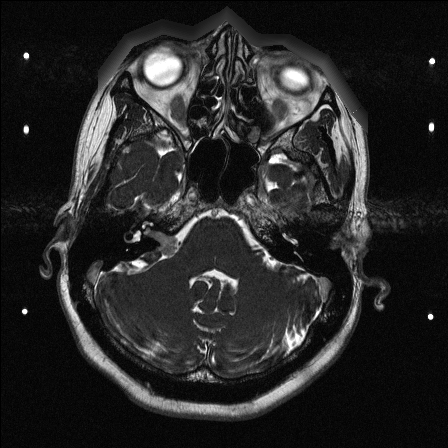
51-year-old woman. Axial 1.5 T MRI through the skull base and posterior fossa, done to plan Gamma Knife treatment; right side of the patient on the left.
Thin-slice T2-weighted CISS, slice 27 of 80 (counted upward, 1.5 mm apart).
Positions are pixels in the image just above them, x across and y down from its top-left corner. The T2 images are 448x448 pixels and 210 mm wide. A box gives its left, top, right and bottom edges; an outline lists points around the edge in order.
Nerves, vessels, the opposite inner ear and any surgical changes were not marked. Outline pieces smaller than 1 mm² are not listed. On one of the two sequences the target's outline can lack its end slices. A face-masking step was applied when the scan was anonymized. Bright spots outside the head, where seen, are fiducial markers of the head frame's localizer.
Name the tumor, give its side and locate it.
There is a right-sided acoustic neuroma (vestibular schwannoma), outline (172, 254), (166, 255), (162, 254), (160, 249), (160, 243), (154, 237), (154, 234), (158, 233), (175, 236), (177, 242), (176, 248). It measures 13 x 9.6 mm on this slice (longest diameter and the width at right angles to it). Compared with the bright fluid it appears gray.
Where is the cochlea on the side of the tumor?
The right cochlea: box [142, 222, 153, 228].
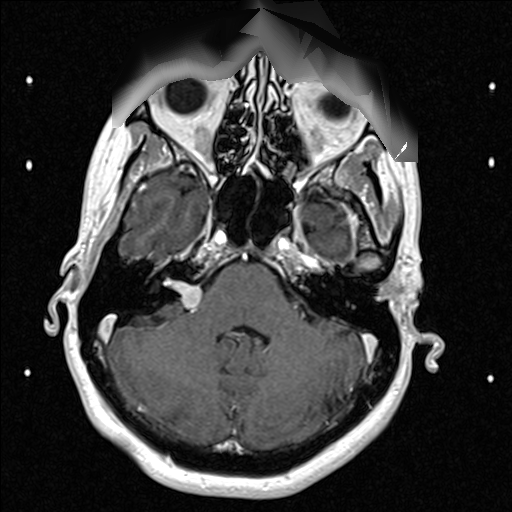
Nearly the same level, contrast-enhanced T1-weighted, slice 40/120.
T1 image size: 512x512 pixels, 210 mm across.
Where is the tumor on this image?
Tumor: outline (172, 284), (174, 282), (184, 283), (192, 286), (199, 286), (202, 292), (201, 299), (197, 306), (196, 308), (187, 309), (184, 306), (181, 300), (181, 294), (173, 288). It measures 14 x 10 mm on this slice (longest diameter and the width at right angles to it). Enhancement is strong and mostly uniform.
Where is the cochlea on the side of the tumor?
The right cochlea: box [161, 270, 173, 277].
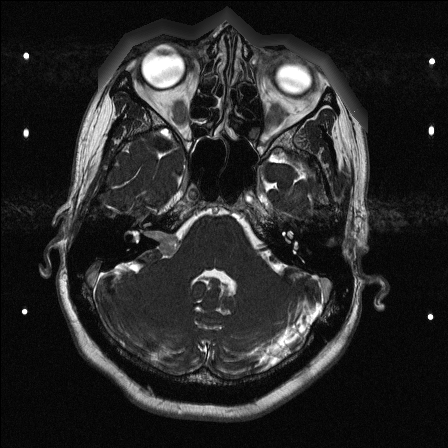
Next slice up, thin-slice T2-weighted CISS (28 of 80).
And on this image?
Tumor: outline (172, 255), (164, 255), (160, 248), (160, 242), (149, 237), (148, 235), (148, 232), (155, 231), (160, 232), (176, 236), (179, 242), (178, 246). It measures 16 x 11 mm on this slice (longest diameter and the width at right angles to it). Its signal is lower than that of CSF on this sequence.
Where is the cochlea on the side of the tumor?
The right cochlea: box [144, 223, 150, 227].
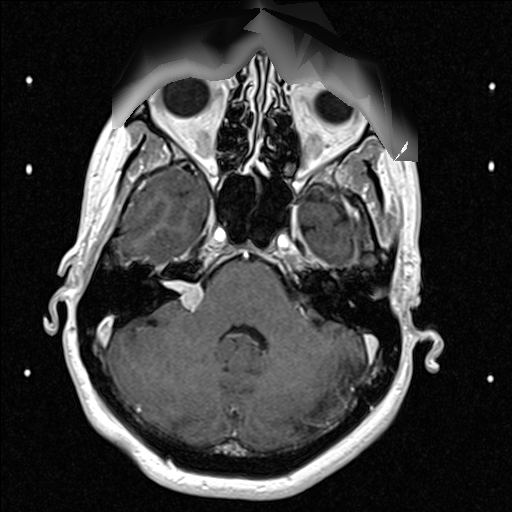
Nearly the same level, contrast-enhanced T1-weighted, slice 41/120.
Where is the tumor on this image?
Tumor: outline (168, 282), (175, 281), (182, 281), (200, 286), (203, 293), (203, 298), (196, 309), (189, 309), (186, 308), (182, 302), (182, 293), (169, 288), (167, 285). It measures 16 x 11 mm on this slice (longest diameter and the width at right angles to it). Enhancement is strong and mostly uniform.
These levels pass through the lower part of the tumor, which is 9 mm tall in all.
At their closest over all slices, the outlines of the tumor and the cochlea are 2.7 mm apart.